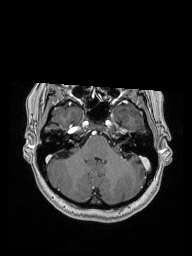
Axial 1.5 T MRI through the temporal bones and posterior fossa of a woman; standard radiological display.
Post-gadolinium T1-weighted image, slice 54/176 from the bottom; slice spacing 1 mm.
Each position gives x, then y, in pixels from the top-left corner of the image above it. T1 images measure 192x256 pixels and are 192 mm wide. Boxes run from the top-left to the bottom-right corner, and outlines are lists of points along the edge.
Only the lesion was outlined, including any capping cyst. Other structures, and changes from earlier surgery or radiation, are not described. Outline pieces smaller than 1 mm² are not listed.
On the patient's right side there is an acoustic neuroma (vestibular schwannoma): 2 parts, box left=76, top=143, right=79, bottom=146; box left=69, top=140, right=73, bottom=142. This is the lowest slice with a tumor outline.
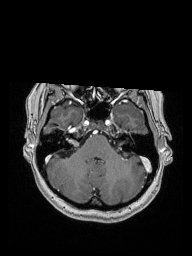
1 mm higher: slice 55/176.
The tumor on this image: outline [66, 138], [66, 140], [68, 140], [69, 143], [71, 143], [71, 145], [73, 147], [78, 147], [79, 146], [79, 142], [77, 142], [76, 140]. It measures 15 x 7.4 mm on this slice (longest diameter and the width at right angles to it). It is bright after contrast.
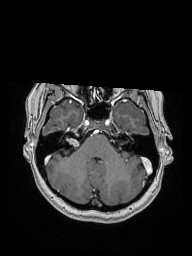
1 mm higher: slice 56/176.
The tumor on this image: outline [66, 139], [69, 142], [69, 144], [72, 145], [73, 147], [79, 147], [79, 141], [78, 140], [73, 139], [73, 138]. It measures 15 x 8.4 mm on this slice (longest diameter and the width at right angles to it).
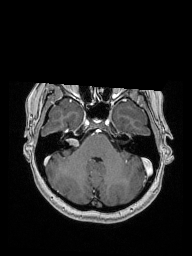
1 mm higher: slice 57/176.
The tumor on this image: outline [66, 139], [66, 141], [69, 142], [69, 146], [73, 146], [73, 147], [78, 147], [79, 146], [79, 142], [77, 139], [74, 139], [74, 138]. It measures 15 x 9.8 mm on this slice (longest diameter and the width at right angles to it). It is bright after contrast.
The tumor is at its widest on slice 55: 15 x 7.4 mm. Over all slices it is 7 mm tall, with a volume of 0.39 cm³.